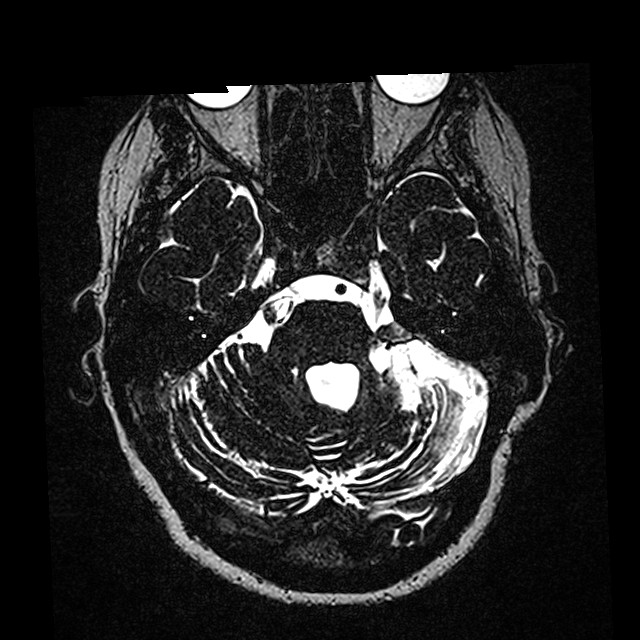
Routine MRI of the internal auditory meatuses and cerebellopontine angles, axial plane, 1.5 T, female patient. The patient's left is on the viewer's right.
Slice 67 of 80, heavily T2-weighted (0.6 mm spacing, numbered from below).
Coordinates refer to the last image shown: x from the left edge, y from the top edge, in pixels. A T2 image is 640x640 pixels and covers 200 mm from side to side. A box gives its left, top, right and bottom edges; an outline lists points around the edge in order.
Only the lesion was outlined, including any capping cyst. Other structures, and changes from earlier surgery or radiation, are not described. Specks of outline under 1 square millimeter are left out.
There is a left-sided vestibular schwannoma (acoustic neuroma), box {"left": 378, "top": 323, "right": 413, "bottom": 346}. Longest in-plane diameter 11 mm, perpendicular width 7.3 mm. Its signal is lower than that of CSF on this sequence.
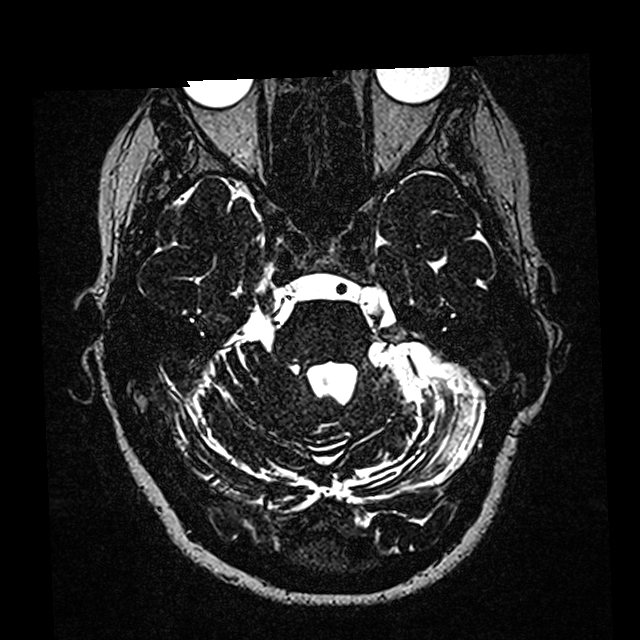
Slice 69 of 80.
The tumor on this image: box {"left": 380, "top": 323, "right": 412, "bottom": 344}. Longest in-plane diameter 10 mm, perpendicular width 6.8 mm.
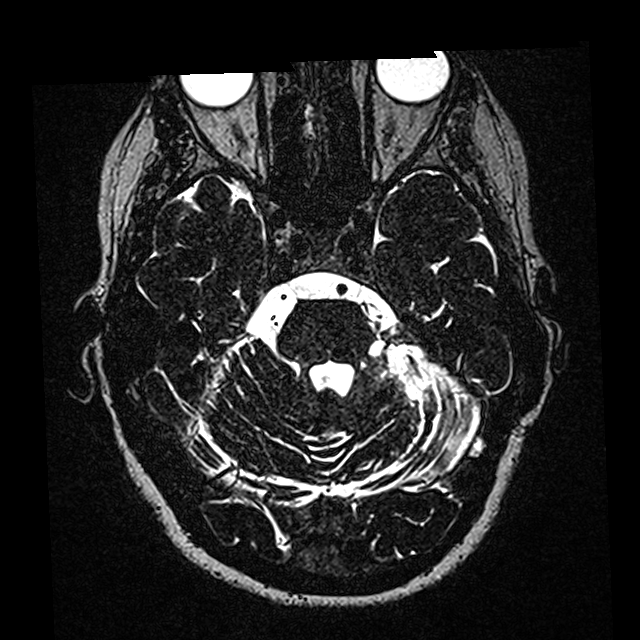
Slice 71 of 80.
The tumor on this image: box {"left": 382, "top": 323, "right": 419, "bottom": 345}. Longest in-plane diameter 12 mm, perpendicular width 7.4 mm. It is darker than the cerebrospinal fluid.
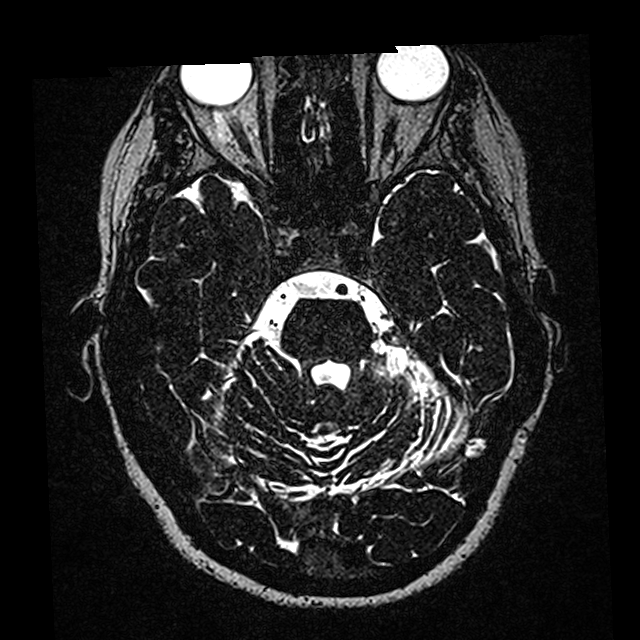
Slice 73 of 80.
The tumor on this image: box {"left": 383, "top": 326, "right": 408, "bottom": 347}. Longest in-plane diameter 8.5 mm, perpendicular width 6.2 mm.
These levels pass through the upper part of a left vestibular schwannoma (acoustic neuroma) that spans 22 mm from bottom to top.